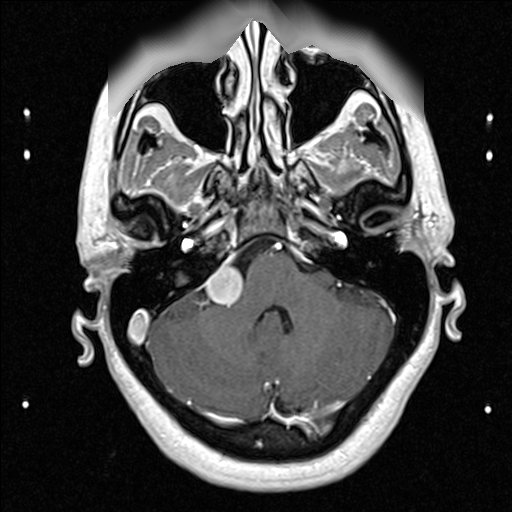
Axial MRI of the head at 1.5 T in a 54-year-old woman, acquired for Gamma Knife radiosurgery planning. The patient's right is on the left of the image.
Post-gadolinium T1-weighted, slice 36 of 120 (counted upward, 1.5 mm apart).
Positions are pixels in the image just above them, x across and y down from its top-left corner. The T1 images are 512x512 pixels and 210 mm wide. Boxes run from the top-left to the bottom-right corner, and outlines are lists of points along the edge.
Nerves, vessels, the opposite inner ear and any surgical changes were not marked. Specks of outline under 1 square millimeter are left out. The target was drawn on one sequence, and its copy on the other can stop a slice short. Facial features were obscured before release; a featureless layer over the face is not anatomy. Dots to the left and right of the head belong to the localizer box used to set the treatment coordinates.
On the patient's right side there is an acoustic neuroma (vestibular schwannoma): outline (231,305), (222,304), (213,301), (209,296), (206,287), (209,278), (220,267), (225,266), (229,266), (236,270), (243,281), (242,290), (240,296). Longest in-plane diameter 16 mm, perpendicular width 15 mm. The lesion enhances fairly homogeneously.
This level passes through the lower part of the tumor, which is 21 mm tall in all.